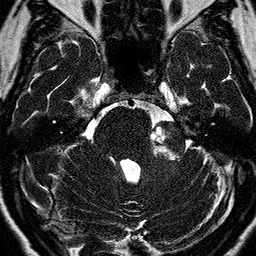
Axial MRI of the internal auditory canals at 1.5 T in a woman, from routine clinical care. The patient's right is on the left of the image.
Heavily T2-weighted, slice 24 of 40 (counted upward, 0.7 mm apart).
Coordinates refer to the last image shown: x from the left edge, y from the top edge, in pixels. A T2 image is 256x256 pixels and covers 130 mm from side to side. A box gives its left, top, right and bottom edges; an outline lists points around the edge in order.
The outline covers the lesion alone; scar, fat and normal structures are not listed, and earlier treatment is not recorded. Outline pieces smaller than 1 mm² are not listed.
On the patient's left side there is a vestibular schwannoma (acoustic neuroma): box {"x1": 147, "y1": 121, "x2": 185, "y2": 160}. It measures 23 x 20 mm on this slice (longest diameter and the width at right angles to it).
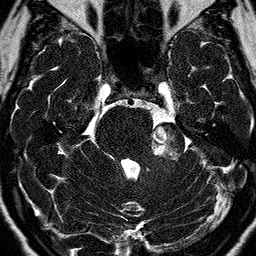
1.4 mm higher: slice 26/40.
Tumor: box {"x1": 150, "y1": 122, "x2": 184, "y2": 161}. It measures 22 x 19 mm on this slice (longest diameter and the width at right angles to it).
These levels pass through the upper part of the tumor, which is 21 mm tall in all.